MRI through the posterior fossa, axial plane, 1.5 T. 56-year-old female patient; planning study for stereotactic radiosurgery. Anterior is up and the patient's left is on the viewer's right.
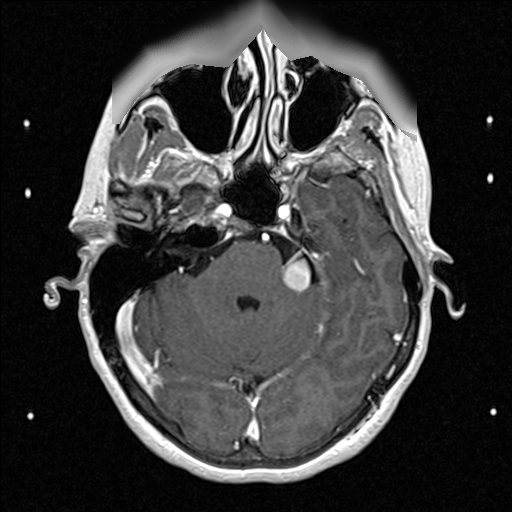
Contrast-enhanced T1-weighted 3D gradient-echo, slice 38 of 120 (counted upward, 1.5 mm apart).
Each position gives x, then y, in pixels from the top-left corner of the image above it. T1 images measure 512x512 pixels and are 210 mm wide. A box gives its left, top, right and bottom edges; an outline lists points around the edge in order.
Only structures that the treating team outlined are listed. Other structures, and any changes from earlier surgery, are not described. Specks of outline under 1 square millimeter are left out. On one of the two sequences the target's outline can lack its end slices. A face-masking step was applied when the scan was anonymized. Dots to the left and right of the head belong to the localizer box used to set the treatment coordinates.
Acoustic neuroma (vestibular schwannoma) on the left, outline (303, 258), (306, 259), (310, 271), (310, 283), (308, 287), (301, 292), (292, 289), (287, 285), (283, 280), (283, 272), (294, 262). On this slice it is 14 mm along its longest axis and 11 mm across. It enhances strongly and fairly evenly.
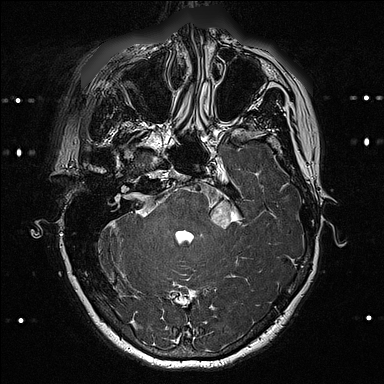
Thin-slice T2-weighted TSE image at about the same level (slice 25 of 40).
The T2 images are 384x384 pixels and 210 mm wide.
The tumor on this image: outline (226, 201), (228, 202), (231, 211), (231, 220), (229, 224), (224, 227), (218, 225), (214, 222), (211, 218), (211, 212), (219, 205). On this slice it is 14 mm along its longest axis and 11 mm across.
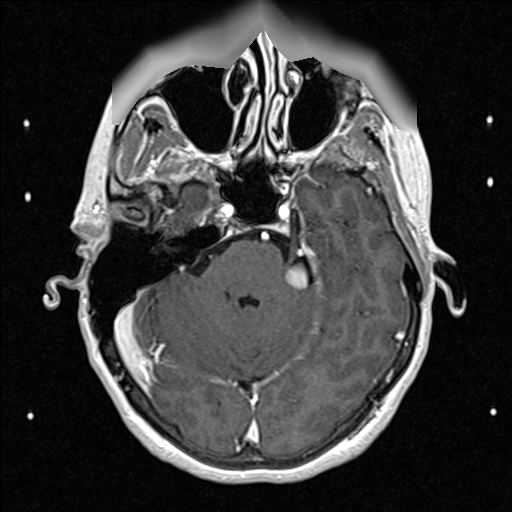
Slice 39 of 120, contrast-enhanced T1-weighted 3D gradient-echo.
The tumor on this image: outline (302, 265), (306, 271), (307, 278), (306, 287), (301, 289), (294, 287), (289, 283), (286, 277), (289, 269), (294, 265). On this slice it is 10 mm along its longest axis and 8.9 mm across. It is bright after contrast. This is the highest slice with a tumor outline.
These levels pass through the upper part of the tumor, which is 16 mm tall in all.